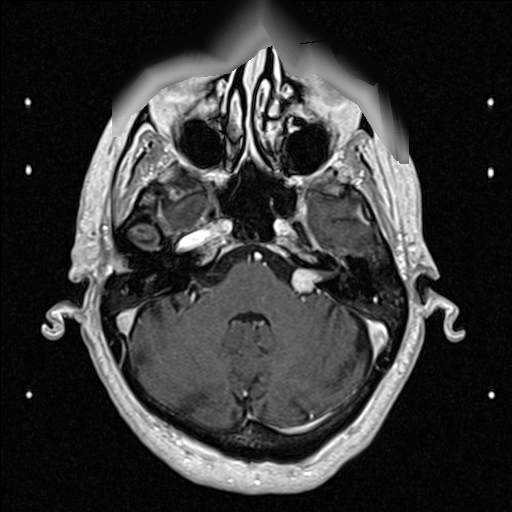
Stereotactic planning MRI (1.5 T), axial, 63-year-old female patient. Standard radiological display.
T1-weighted with contrast, slice 49 of 120 (counted upward, 1.5 mm apart).
Findings:
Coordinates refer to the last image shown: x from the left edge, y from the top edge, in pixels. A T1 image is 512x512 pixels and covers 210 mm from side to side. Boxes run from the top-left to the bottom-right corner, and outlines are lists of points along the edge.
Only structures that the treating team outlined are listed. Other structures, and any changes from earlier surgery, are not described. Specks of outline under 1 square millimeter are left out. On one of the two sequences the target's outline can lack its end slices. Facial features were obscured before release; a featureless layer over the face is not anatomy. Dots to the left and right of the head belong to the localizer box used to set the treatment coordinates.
Vestibular schwannoma on the left, box x1=291, y1=268, x2=323, y2=294. It measures 13 x 11 mm on this slice (longest diameter and the width at right angles to it). It enhances strongly and fairly evenly.
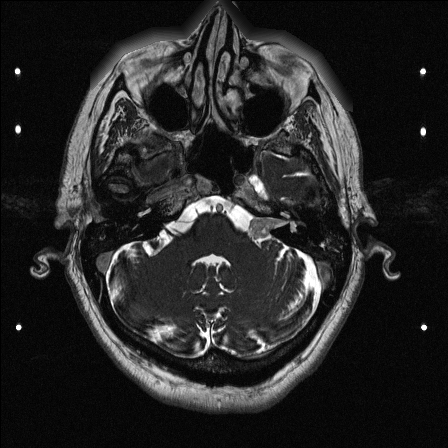
Nearly the same level, CISS, slice 31/80.
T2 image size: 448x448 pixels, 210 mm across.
Tumor: box x1=248, y1=217, x2=277, y2=239. It measures 14 x 10 mm on this slice (longest diameter and the width at right angles to it). Compared with the bright fluid it appears gray.
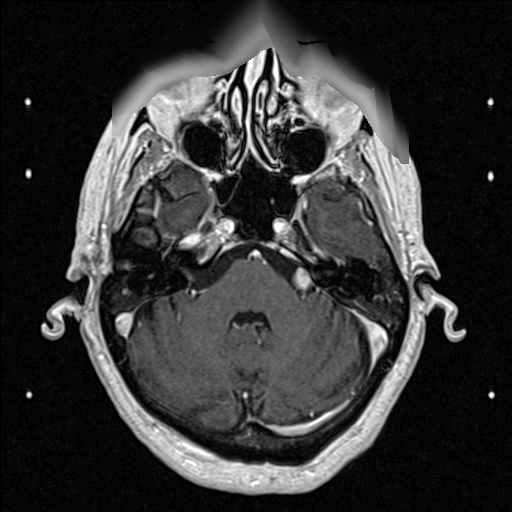
T1-weighted with contrast, one slice higher (50/120).
Tumor: box x1=293, y1=267, x2=313, y2=292. It measures 10 x 7.6 mm on this slice (longest diameter and the width at right angles to it). It enhances strongly and fairly evenly.
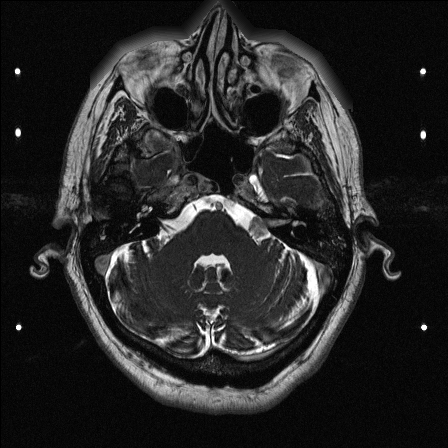
Nearly the same level, CISS, slice 32/80.
Tumor: box x1=249, y1=216, x2=270, y2=238. It measures 10 x 9.4 mm on this slice (longest diameter and the width at right angles to it). It is darker than the cerebrospinal fluid.
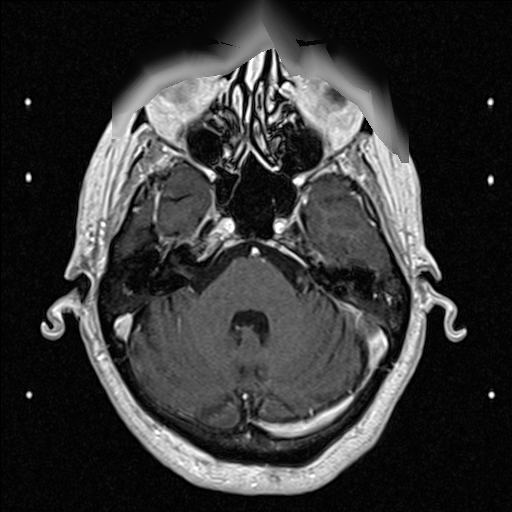
T1-weighted with contrast, one slice higher (51/120).
Tumor: box x1=298, y1=278, x2=303, y2=282. It measures 2.2 x 2.2 mm on this slice (longest diameter and the width at right angles to it). This is the highest slice with a tumor outline.
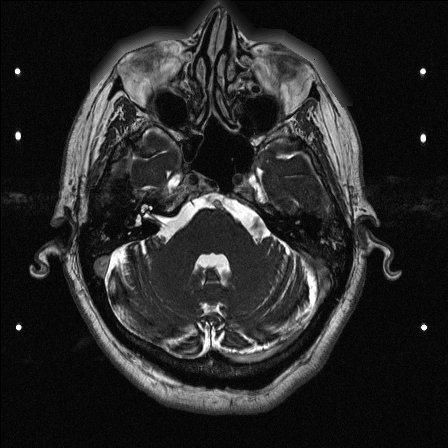
Nearly the same level, CISS, slice 33/80.
Tumor: box x1=253, y1=221, x2=262, y2=232. It measures 4.9 x 3.9 mm on this slice (longest diameter and the width at right angles to it).
Summary:
These levels pass through the upper part of a left vestibular schwannoma that spans 10 mm from bottom to top.